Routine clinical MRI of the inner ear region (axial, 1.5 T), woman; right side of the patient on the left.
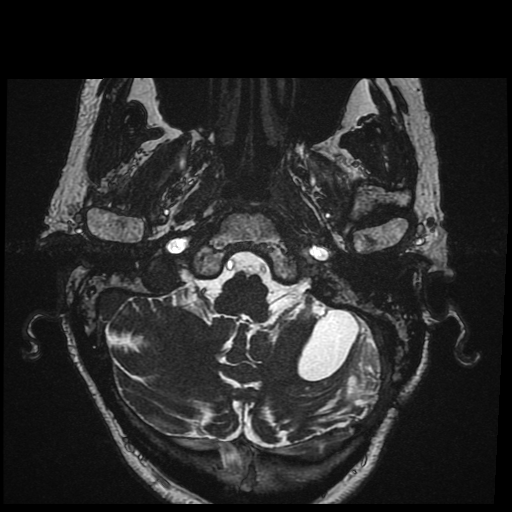
Slice 23 of 72, high-resolution T2-weighted (FIESTA) (0.5 mm spacing, numbered from below).
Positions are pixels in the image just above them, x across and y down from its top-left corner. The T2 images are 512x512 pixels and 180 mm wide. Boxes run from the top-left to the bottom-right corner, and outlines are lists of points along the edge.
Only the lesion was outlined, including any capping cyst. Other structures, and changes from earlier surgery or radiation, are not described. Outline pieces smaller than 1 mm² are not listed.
There is a left-sided vestibular schwannoma, box left=298, top=309, right=359, bottom=380. On this slice it is 29 mm along its longest axis and 17 mm across.
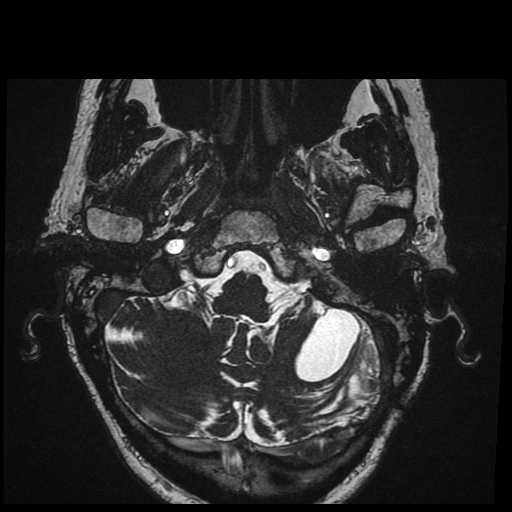
Slice 25 of 72.
Schwannoma, box left=297, top=309, right=359, bottom=380. On this slice it is 29 mm along its longest axis and 17 mm across.
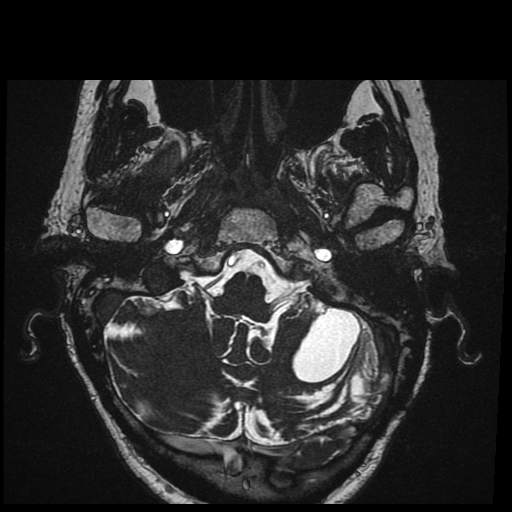
Slice 27 of 72.
Schwannoma, box left=294, top=308, right=360, bottom=382. On this slice it is 29 mm along its longest axis and 18 mm across.
These levels pass through the lower part of a left vestibular schwannoma that spans 30 mm from bottom to top.